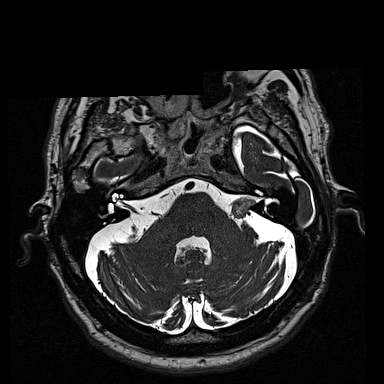
Axial MRI of the internal auditory canals at 3 T in a man, from routine clinical care. The patient's right is on the left of the image.
Slice 20 of 60, T2-weighted 3D SPACE (0.5 mm spacing, numbered from below).
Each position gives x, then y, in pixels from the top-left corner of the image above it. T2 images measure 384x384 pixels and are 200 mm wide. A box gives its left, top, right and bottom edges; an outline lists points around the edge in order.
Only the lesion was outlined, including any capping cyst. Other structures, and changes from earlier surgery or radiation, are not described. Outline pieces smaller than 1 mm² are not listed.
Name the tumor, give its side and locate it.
On the patient's left side there is a vestibular schwannoma: box [232, 198, 256, 219]. Longest in-plane diameter 15 mm, perpendicular width 10 mm. Its signal is lower than that of CSF on this sequence.
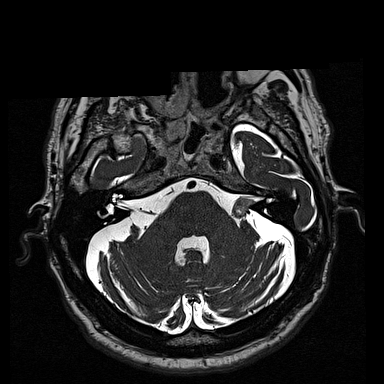
Slice 22 of 60, 1 mm higher.
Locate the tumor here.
Schwannoma, box [232, 196, 256, 218]. Longest in-plane diameter 14 mm, perpendicular width 10 mm.
These levels pass through the middle part of the tumor, which is 9 mm tall in all.